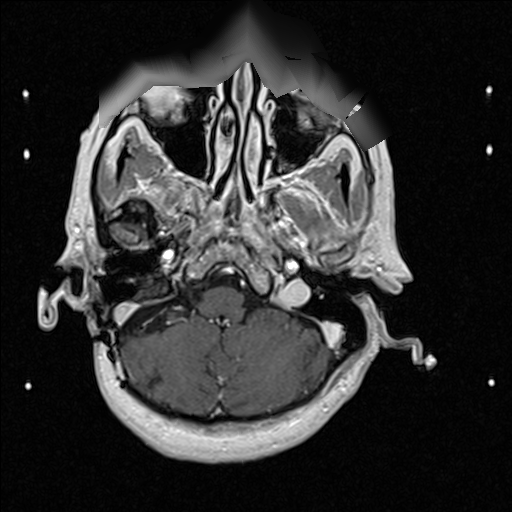
Stereotactic planning MRI (1.5 T), axial, 67-year-old woman. Standard radiological display.
Contrast-enhanced T1-weighted, slice 35 of 120 (counted upward, 1.5 mm apart).
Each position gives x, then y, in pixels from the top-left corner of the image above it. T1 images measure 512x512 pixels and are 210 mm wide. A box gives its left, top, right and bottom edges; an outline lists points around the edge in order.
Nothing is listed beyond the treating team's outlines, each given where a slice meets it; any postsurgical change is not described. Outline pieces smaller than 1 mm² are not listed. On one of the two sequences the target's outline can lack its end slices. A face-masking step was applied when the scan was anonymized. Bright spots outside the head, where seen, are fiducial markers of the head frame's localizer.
Right vestibular schwannoma: box {"left": 163, "top": 287, "right": 168, "bottom": 292}. Longest in-plane diameter 2.6 mm, perpendicular width 1.5 mm. This is the lowest slice with a tumor outline.
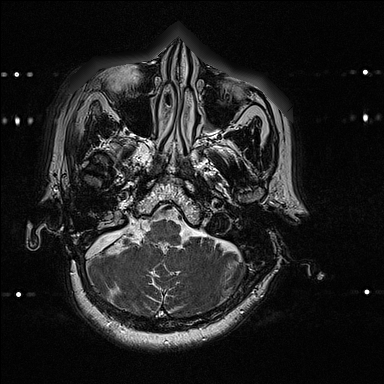
High-resolution T2-weighted image at about the same level (slice 18 of 40).
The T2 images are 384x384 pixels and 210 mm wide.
Schwannoma, box {"left": 119, "top": 219, "right": 124, "bottom": 223}. Longest in-plane diameter 2.9 mm, perpendicular width 1.9 mm.
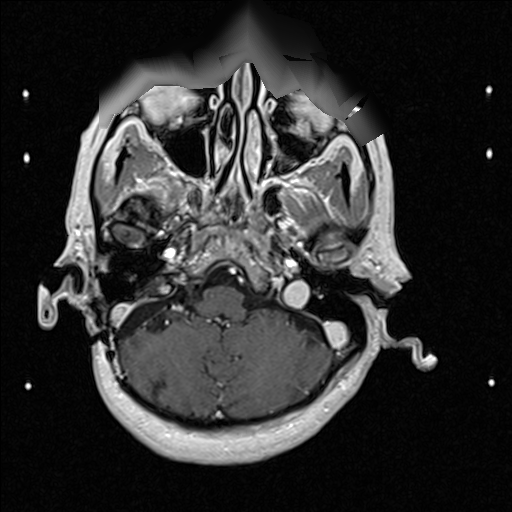
Next slice up, contrast-enhanced T1-weighted (36 of 120).
Schwannoma, box {"left": 160, "top": 286, "right": 170, "bottom": 293}. Longest in-plane diameter 4.4 mm, perpendicular width 3.7 mm. It is bright after contrast.
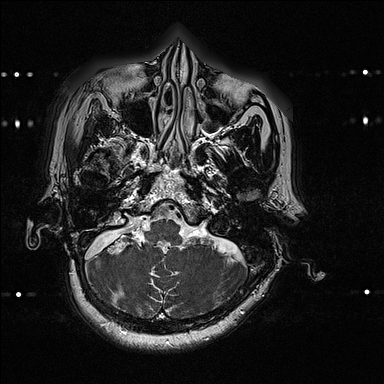
High-resolution T2-weighted image at about the same level (slice 19 of 40).
Schwannoma, box {"left": 117, "top": 218, "right": 125, "bottom": 225}. Longest in-plane diameter 4.6 mm, perpendicular width 3.9 mm.
These levels pass through the lower part of a right vestibular schwannoma that spans 20 mm from bottom to top.